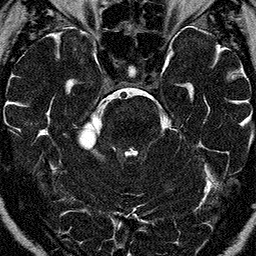
Routine clinical MRI of the inner ear region (axial, 1 T), man; right side of the patient on the left.
Slice 33 of 40, thin-slice T2-weighted (0.8 mm spacing, numbered from below).
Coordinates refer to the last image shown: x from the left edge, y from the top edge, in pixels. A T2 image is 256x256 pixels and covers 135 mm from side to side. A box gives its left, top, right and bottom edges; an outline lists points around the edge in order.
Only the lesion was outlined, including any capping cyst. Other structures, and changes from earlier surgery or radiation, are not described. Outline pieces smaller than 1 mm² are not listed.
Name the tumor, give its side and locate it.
There is a right-sided vestibular schwannoma, box [78, 113, 102, 149]. On this slice it is 20 mm along its longest axis and 12 mm across.
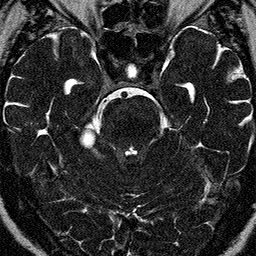
Slice 34 of 40, 0.8 mm higher.
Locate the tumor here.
The tumor on this image: outline (98, 116), (93, 116), (93, 118), (92, 118), (92, 120), (94, 121), (94, 129), (83, 130), (80, 134), (81, 144), (84, 145), (85, 147), (90, 148), (90, 147), (94, 146), (95, 137), (101, 131), (101, 120), (98, 118). On this slice it is 18 mm along its longest axis and 9.5 mm across.
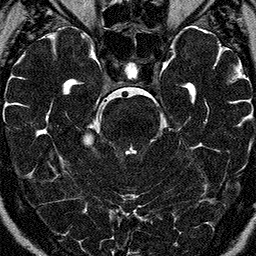
Slice 35 of 40, 0.8 mm higher.
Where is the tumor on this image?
The tumor on this image: box [83, 134, 94, 146]. On this slice it is 6.8 mm along its longest axis and 6.3 mm across.
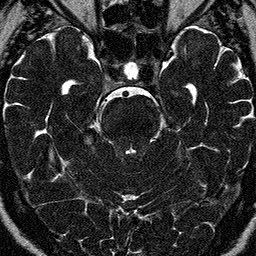
Slice 36 of 40, 0.8 mm higher.
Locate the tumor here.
The tumor on this image: box [85, 136, 92, 145]. On this slice it is 5.1 mm along its longest axis and 4.1 mm across. The tumor's outline ends on this slice.
These levels pass through the upper part of a right vestibular schwannoma that spans 28 mm from bottom to top.